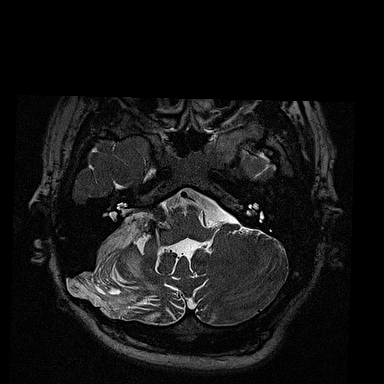
Axial MRI of the internal auditory canals at 3 T in a male patient, from routine clinical care. The patient's right is on the left of the image.
High-resolution T2-weighted (SPACE), slice 21 of 56 (counted upward, 0.5 mm apart).
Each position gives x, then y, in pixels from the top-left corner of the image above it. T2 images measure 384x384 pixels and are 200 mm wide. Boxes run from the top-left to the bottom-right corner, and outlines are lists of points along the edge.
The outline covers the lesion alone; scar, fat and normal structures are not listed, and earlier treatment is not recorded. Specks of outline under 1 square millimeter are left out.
There is a right-sided vestibular schwannoma (acoustic neuroma), outline (x=167, y=217), (x=165, y=214), (x=164, y=209), (x=162, y=207), (x=157, y=207), (x=155, y=209), (x=141, y=208), (x=141, y=209), (x=135, y=209), (x=132, y=211), (x=132, y=213), (x=148, y=212), (x=153, y=215), (x=154, y=219), (x=159, y=220), (x=161, y=222), (x=165, y=222), (x=166, y=217). On this slice it is 18 mm along its longest axis and 7.7 mm across. It is darker than the cerebrospinal fluid.
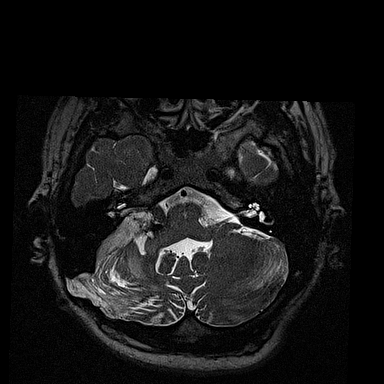
1 mm higher: slice 23/56.
The tumor on this image: outline (x=166, y=221), (x=166, y=214), (x=164, y=210), (x=160, y=207), (x=156, y=206), (x=139, y=207), (x=130, y=210), (x=130, y=213), (x=135, y=211), (x=149, y=211), (x=151, y=212), (x=153, y=219), (x=156, y=222), (x=164, y=223). On this slice it is 20 mm along its longest axis and 8 mm across. Its signal is lower than that of CSF on this sequence.
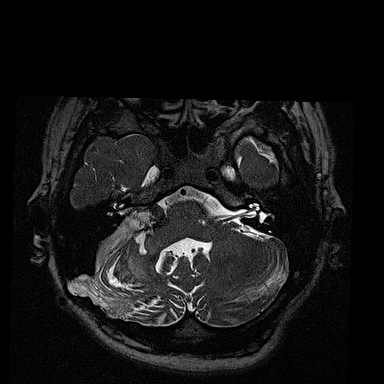
1 mm higher: slice 25/56.
The tumor on this image: outline (x=164, y=217), (x=163, y=209), (x=156, y=204), (x=152, y=205), (x=151, y=207), (x=133, y=207), (x=133, y=212), (x=137, y=212), (x=137, y=213), (x=139, y=213), (x=139, y=212), (x=148, y=212), (x=158, y=220), (x=163, y=219), (x=163, y=217). On this slice it is 17 mm along its longest axis and 7.5 mm across. Its signal is lower than that of CSF on this sequence.
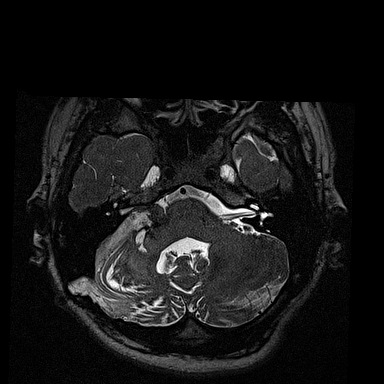
1 mm higher: slice 27/56.
The tumor on this image: outline (x=133, y=208), (x=134, y=212), (x=139, y=212), (x=139, y=211), (x=149, y=212), (x=151, y=214), (x=152, y=219), (x=154, y=219), (x=155, y=222), (x=162, y=222), (x=163, y=221), (x=163, y=218), (x=164, y=218), (x=163, y=209), (x=159, y=205), (x=142, y=205), (x=142, y=206), (x=135, y=206). On this slice it is 17 mm along its longest axis and 8.9 mm across.
Largest axial size 20 x 8 mm, craniocaudal extent 12 mm, volume 0.58 cm³ (from the T2 outlines on all slices).